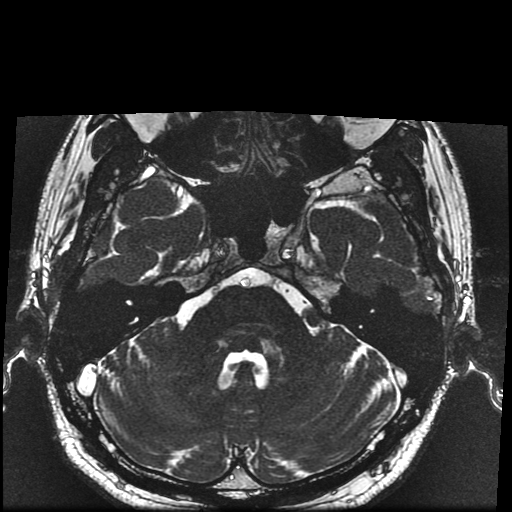
Routine clinical MRI of the inner ear region (axial, 1.5 T), man; right side of the patient on the left.
FIESTA image, slice 35/56 from the bottom; slice spacing 0.5 mm.
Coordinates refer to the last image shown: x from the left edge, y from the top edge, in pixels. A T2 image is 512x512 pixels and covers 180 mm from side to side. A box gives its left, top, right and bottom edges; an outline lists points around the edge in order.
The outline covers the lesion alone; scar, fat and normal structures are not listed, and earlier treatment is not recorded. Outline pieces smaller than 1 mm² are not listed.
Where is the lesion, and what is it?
Vestibular schwannoma on the left, box x1=305, y1=307, x2=319, y2=326. It measures 7.5 x 5.2 mm on this slice (longest diameter and the width at right angles to it).
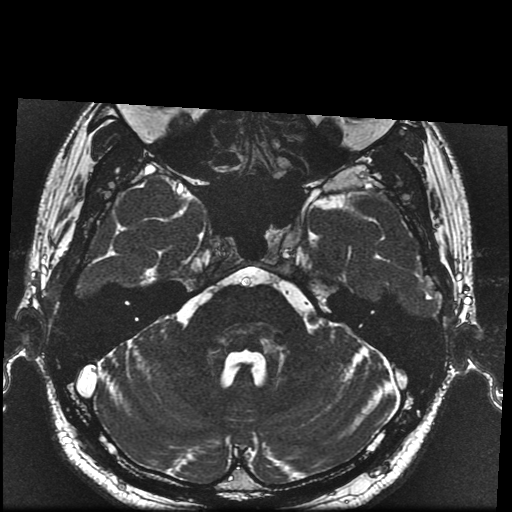
1 mm higher: slice 37/56.
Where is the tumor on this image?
Schwannoma, box x1=307, y1=313, x2=318, y2=324. It measures 4.9 x 4.7 mm on this slice (longest diameter and the width at right angles to it).
These levels pass through the upper part of the tumor, which is 9.5 mm tall in all.